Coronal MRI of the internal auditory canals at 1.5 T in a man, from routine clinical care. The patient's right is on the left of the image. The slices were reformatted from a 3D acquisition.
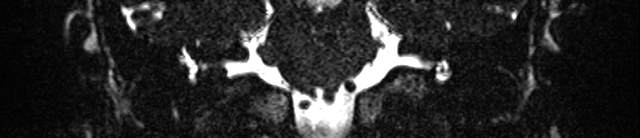
T2-weighted, slice 35 of 72 (counted from the front, 0.4 mm apart).
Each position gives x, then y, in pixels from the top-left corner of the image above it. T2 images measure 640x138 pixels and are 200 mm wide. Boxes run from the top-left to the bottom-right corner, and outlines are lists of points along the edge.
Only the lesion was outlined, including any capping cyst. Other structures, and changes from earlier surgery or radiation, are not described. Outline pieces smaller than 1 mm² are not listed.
Right vestibular schwannoma: box [206, 62, 227, 76]. Longest in-plane diameter 7.4 mm, perpendicular width 6 mm.
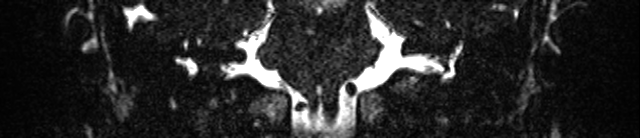
Slice 38 of 72.
Tumor: box [206, 63, 224, 76]. Longest in-plane diameter 6.5 mm, perpendicular width 4.7 mm.
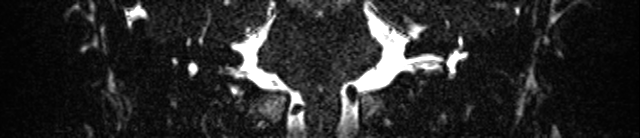
Slice 41 of 72.
Tumor: box [210, 67, 217, 71]. Longest in-plane diameter 2.2 mm, perpendicular width 1.3 mm. This is the most posterior slice with a tumor outline.
These levels pass through the back part of the tumor, which measures 5.6 mm from front to back in all.